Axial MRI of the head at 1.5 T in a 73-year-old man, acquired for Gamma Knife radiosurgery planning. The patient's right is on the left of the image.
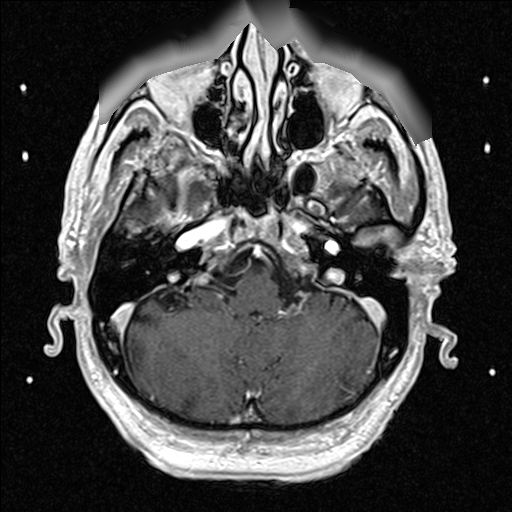
T1-weighted with contrast image, slice 33/120 from the bottom; slice spacing 1.5 mm.
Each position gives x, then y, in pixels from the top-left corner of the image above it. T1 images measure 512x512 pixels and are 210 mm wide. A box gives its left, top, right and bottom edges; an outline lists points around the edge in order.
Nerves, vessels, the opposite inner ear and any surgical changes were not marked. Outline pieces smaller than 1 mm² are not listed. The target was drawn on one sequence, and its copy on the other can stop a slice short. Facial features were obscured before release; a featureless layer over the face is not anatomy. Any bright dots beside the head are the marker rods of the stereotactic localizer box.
There is a right-sided vestibular schwannoma, box {"left": 195, "top": 274, "right": 208, "bottom": 285}. On this slice it is 5.6 mm along its longest axis and 4.3 mm across. The lesion enhances. The tumor's outline begins on this slice and continues upward.
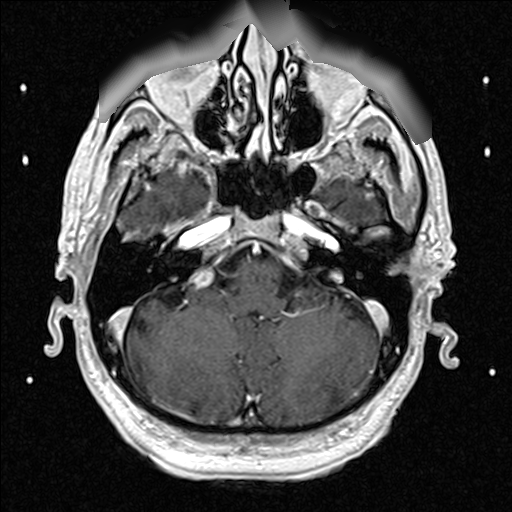
Slice 34 of 120, T1-weighted with contrast.
The tumor on this image: box {"left": 194, "top": 269, "right": 214, "bottom": 288}. On this slice it is 9 mm along its longest axis and 8 mm across. Enhancement is strong and mostly uniform.
These levels pass through the lower part of the tumor, which is 20 mm tall in all.